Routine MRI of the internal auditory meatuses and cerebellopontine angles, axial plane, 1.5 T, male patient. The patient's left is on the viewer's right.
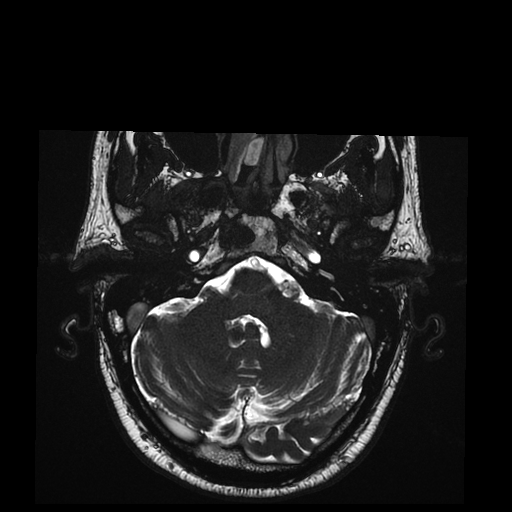
Slice 15 of 32, high-resolution T2-weighted (FIESTA) (1.5 mm spacing, numbered from below).
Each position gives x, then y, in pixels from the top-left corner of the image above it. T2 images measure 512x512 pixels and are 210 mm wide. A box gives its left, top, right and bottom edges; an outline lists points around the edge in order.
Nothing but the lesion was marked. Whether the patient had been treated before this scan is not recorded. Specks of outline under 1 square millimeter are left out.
Vestibular schwannoma on the left, box [278, 280, 300, 301]. On this slice it is 9.9 mm along its longest axis and 7.5 mm across. Compared with the bright fluid it appears gray. This is the lowest slice with a tumor outline.
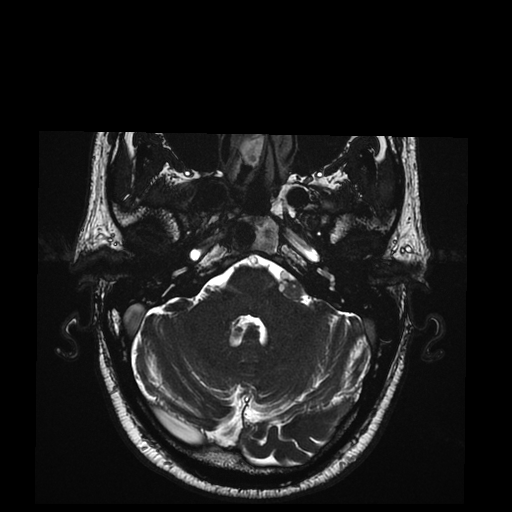
Slice 16 of 32.
The tumor on this image: box [279, 271, 304, 302]. On this slice it is 14 mm along its longest axis and 9.9 mm across.
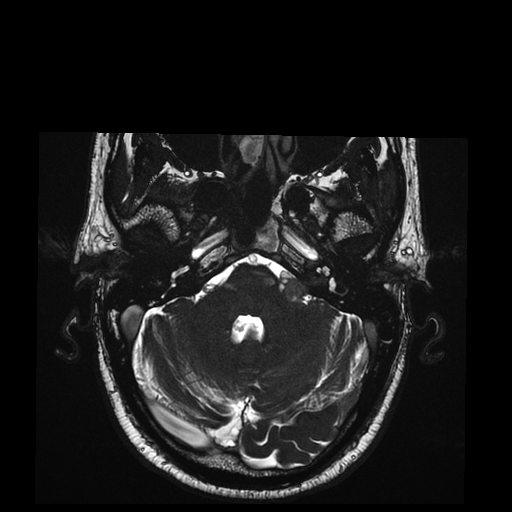
Slice 17 of 32.
The tumor on this image: box [279, 271, 328, 302]. On this slice it is 20 mm along its longest axis and 14 mm across. It is darker than the cerebrospinal fluid.
These levels pass through the lower part of the tumor, which is 10 mm tall in all.